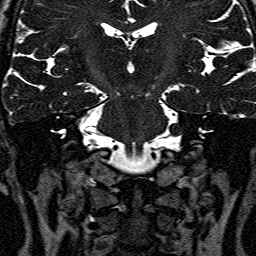
Routine clinical MRI of the inner ear region (coronal, 1 T), woman; right side of the patient on the left.
Thin-slice T2-weighted, slice 18 of 30 (counted from the front, 0.7 mm apart).
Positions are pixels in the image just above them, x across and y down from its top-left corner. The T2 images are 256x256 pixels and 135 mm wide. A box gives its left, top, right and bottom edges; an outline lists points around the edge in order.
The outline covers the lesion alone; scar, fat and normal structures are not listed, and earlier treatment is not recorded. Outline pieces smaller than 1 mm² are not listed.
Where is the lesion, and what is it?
On the patient's left side there is a vestibular schwannoma: box {"x1": 169, "y1": 123, "x2": 187, "y2": 136}. Longest in-plane diameter 9.6 mm, perpendicular width 7.3 mm. Compared with the bright fluid it appears gray.
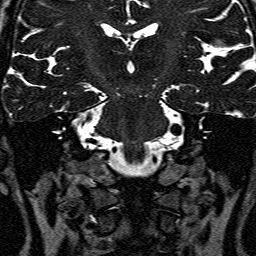
1.4 mm further back: slice 20/30.
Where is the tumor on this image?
Schwannoma, box {"x1": 170, "y1": 123, "x2": 182, "y2": 135}. Longest in-plane diameter 7.4 mm, perpendicular width 6.5 mm.
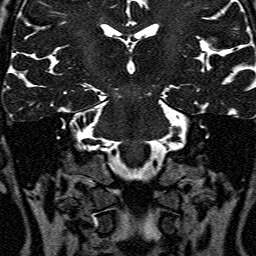
1.4 mm further back: slice 22/30.
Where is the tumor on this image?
Schwannoma, box {"x1": 172, "y1": 128, "x2": 180, "y2": 133}. Longest in-plane diameter 4.2 mm, perpendicular width 2.8 mm. This slice clips the back edge of the tumor.
These levels pass through the back part of the tumor, which measures 9.8 mm from front to back in all.